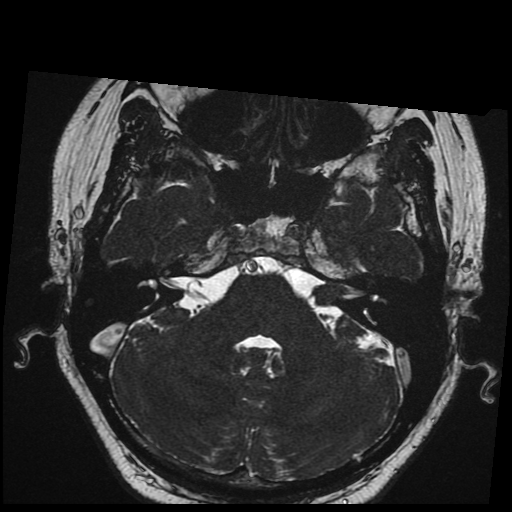
Routine clinical MRI of the inner ear region (axial, 1.5 T), female patient; right side of the patient on the left.
FIESTA, slice 37 of 64 (counted upward, 0.5 mm apart).
FINDINGS:
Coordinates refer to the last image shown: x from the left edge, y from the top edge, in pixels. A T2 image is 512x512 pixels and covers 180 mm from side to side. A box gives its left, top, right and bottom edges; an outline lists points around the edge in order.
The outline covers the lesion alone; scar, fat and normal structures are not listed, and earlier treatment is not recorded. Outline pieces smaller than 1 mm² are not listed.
Vestibular schwannoma on the left, outline (x=312, y=290), (x=312, y=295), (x=314, y=296), (x=314, y=301), (x=317, y=306), (x=328, y=306), (x=328, y=305), (x=334, y=305), (x=334, y=304), (x=340, y=303), (x=342, y=298), (x=346, y=294), (x=349, y=293), (x=349, y=290), (x=346, y=286), (x=342, y=286), (x=338, y=284), (x=322, y=284), (x=322, y=285), (x=314, y=286). On this slice it is 13 mm along its longest axis and 7.9 mm across. Compared with the bright fluid it appears gray.
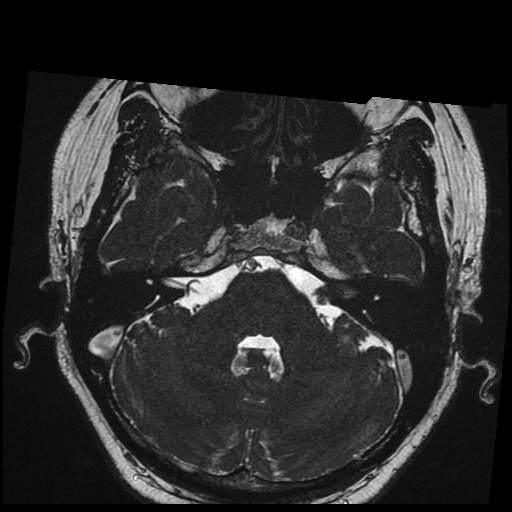
Slice 39 of 64, 1 mm higher.
Schwannoma, outline (x=342, y=287), (x=336, y=284), (x=318, y=286), (x=318, y=288), (x=313, y=292), (x=313, y=294), (x=316, y=296), (x=316, y=302), (x=318, y=304), (x=326, y=303), (x=328, y=300), (x=342, y=297), (x=343, y=295). On this slice it is 11 mm along its longest axis and 6.5 mm across. Its signal is lower than that of CSF on this sequence. This slice clips the upper edge of the tumor.
Impression:
These levels pass through the upper part of the tumor, which is 6 mm tall in all.